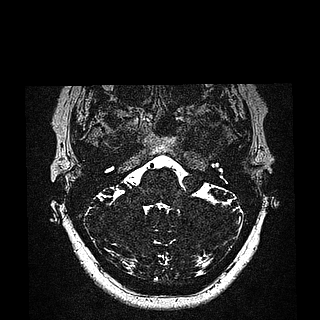
Routine MRI of the internal auditory meatuses and cerebellopontine angles, axial plane, 1.5 T, female patient. The patient's left is on the viewer's right.
Heavily T2-weighted, slice 25 of 64 (counted upward, 0.7 mm apart).
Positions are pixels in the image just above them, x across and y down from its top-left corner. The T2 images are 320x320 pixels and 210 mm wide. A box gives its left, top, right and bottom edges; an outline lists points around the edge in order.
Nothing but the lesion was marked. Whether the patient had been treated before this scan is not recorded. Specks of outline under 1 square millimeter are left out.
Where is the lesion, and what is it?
Left vestibular schwannoma: outline (203, 173), (201, 174), (195, 173), (193, 175), (188, 175), (187, 177), (184, 177), (184, 187), (187, 191), (187, 194), (194, 193), (203, 186), (203, 183), (206, 181), (206, 176). On this slice it is 17 mm along its longest axis and 13 mm across. Compared with the bright fluid it appears gray.
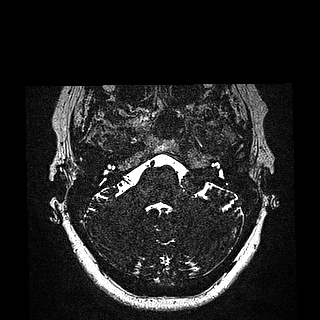
1.4 mm higher: slice 27/64.
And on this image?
Tumor: outline (218, 169), (216, 167), (205, 167), (193, 171), (188, 171), (182, 178), (182, 187), (189, 195), (193, 195), (198, 191), (202, 191), (205, 183), (213, 181), (215, 178), (217, 178). On this slice it is 26 mm along its longest axis and 16 mm across. Compared with the bright fluid it appears gray.
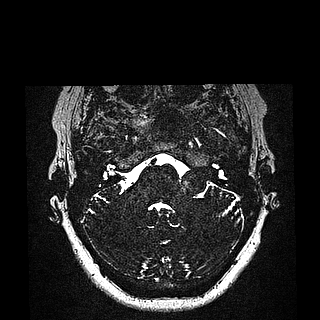
1.4 mm higher: slice 29/64.
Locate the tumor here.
Tumor: outline (215, 168), (200, 167), (197, 169), (189, 170), (186, 174), (182, 176), (183, 188), (193, 197), (198, 195), (202, 191), (205, 191), (207, 183), (212, 181), (218, 175), (218, 171). On this slice it is 25 mm along its longest axis and 17 mm across. It is darker than the cerebrospinal fluid.
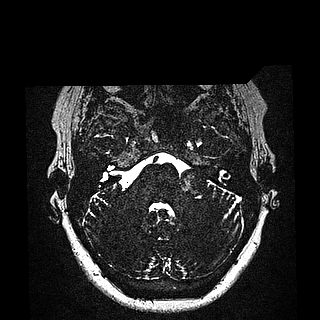
1.4 mm higher: slice 31/64.
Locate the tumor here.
Tumor: outline (217, 168), (209, 167), (206, 169), (191, 168), (187, 171), (184, 171), (180, 176), (181, 181), (180, 189), (182, 193), (188, 197), (200, 196), (207, 187), (207, 181), (217, 174). On this slice it is 28 mm along its longest axis and 19 mm across.
These levels pass through the lower part of a left vestibular schwannoma that spans 18 mm from bottom to top.